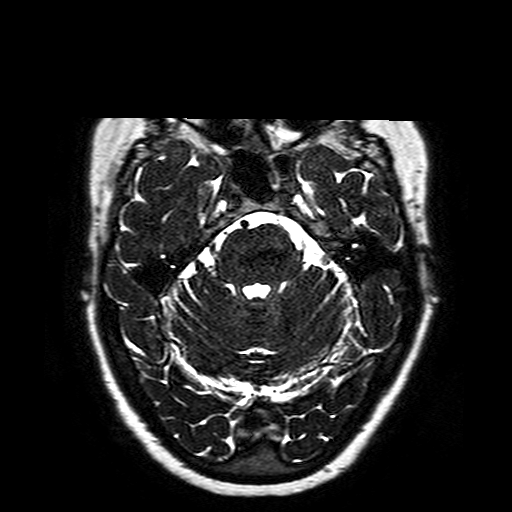
Routine clinical MRI of the inner ear region (axial, 1.5 T), female patient; right side of the patient on the left.
High-resolution T2-weighted (DRIVE), slice 39 of 60 (counted upward, 0.6 mm apart).
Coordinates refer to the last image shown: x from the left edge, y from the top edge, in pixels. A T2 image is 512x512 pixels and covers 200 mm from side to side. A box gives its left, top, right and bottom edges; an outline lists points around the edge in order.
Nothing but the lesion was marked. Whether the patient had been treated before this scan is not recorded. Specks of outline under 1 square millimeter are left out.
On the patient's right side there is a vestibular schwannoma: box {"x1": 194, "y1": 258, "x2": 203, "y2": 271}. Longest in-plane diameter 5.4 mm, perpendicular width 4 mm.
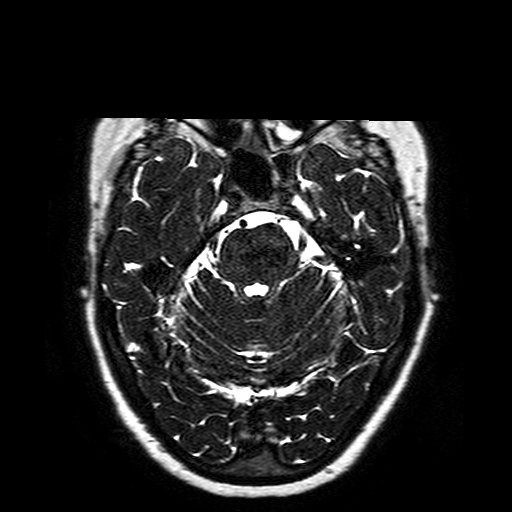
Slice 41 of 60.
Schwannoma, box {"x1": 197, "y1": 262, "x2": 202, "y2": 267}. Longest in-plane diameter 2.7 mm, perpendicular width 1.9 mm.
These levels pass through the upper part of a right vestibular schwannoma that spans 9.6 mm from bottom to top.